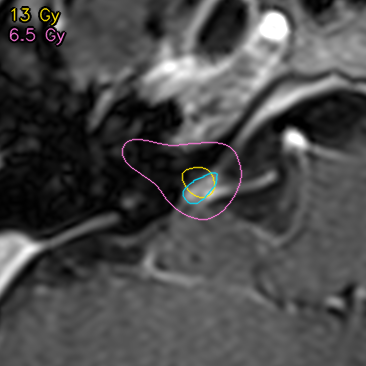
Radiosurgery plan review: outlines and dose lines on magnified axial MRI, field 50 mm wide, radiological orientation. 70-year-old female patient.
Contrast-enhanced T1-weighted 3D gradient-echo, lower part of the target.
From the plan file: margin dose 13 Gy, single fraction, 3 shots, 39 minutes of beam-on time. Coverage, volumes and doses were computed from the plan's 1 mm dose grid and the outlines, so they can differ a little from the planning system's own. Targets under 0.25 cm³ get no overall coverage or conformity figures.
Cyan: the target, a right vestibular schwannoma. Yellow: the 13 Gy prescription isodose line. Pink: the 6.5 Gy line, half the prescription. The prescription line covers about 69% of the target on this slice.
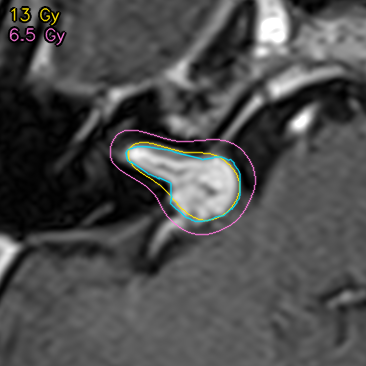
Level of the largest cross-section, contrast-enhanced T1-weighted 3D gradient-echo.
On this slice about 95% of the target is inside the prescription isodose.
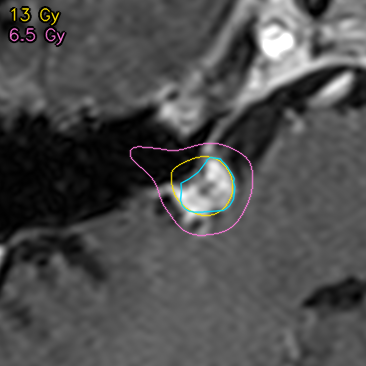
Upper level, contrast-enhanced T1-weighted 3D gradient-echo.
On this slice about 96% of the target is inside the prescription isodose.
Target 0.47 cm³; prescription isodose volume 0.53 cm³; coverage ~92%; selectivity ~0.83; Paddick conformity index ~0.77; gradient index ~2.7; maximum dose ~27 Gy (prescription at the 48% isodose).